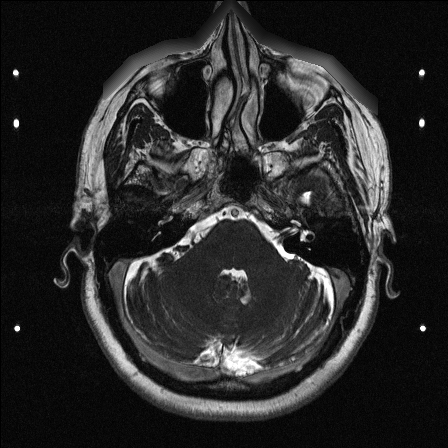
MRI through the posterior fossa, axial plane, 1.5 T. 64-year-old female patient; planning study for stereotactic radiosurgery. Anterior is up and the patient's left is on the viewer's right.
High-resolution T2-weighted (CISS), slice 31 of 80 (counted upward, 1.5 mm apart).
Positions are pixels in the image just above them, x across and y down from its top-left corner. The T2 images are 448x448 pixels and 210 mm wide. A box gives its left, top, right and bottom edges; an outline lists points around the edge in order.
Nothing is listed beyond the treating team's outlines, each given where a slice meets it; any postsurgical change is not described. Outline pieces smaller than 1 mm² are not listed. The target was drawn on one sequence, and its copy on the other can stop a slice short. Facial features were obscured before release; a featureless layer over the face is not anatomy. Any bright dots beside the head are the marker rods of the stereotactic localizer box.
Cochlea on the right, box x1=168, y1=216, x2=173, y2=221.
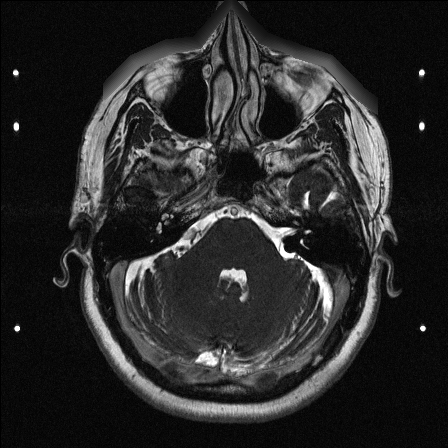
High-resolution T2-weighted (CISS), one slice higher (32/80).
Acoustic neuroma (vestibular schwannoma) on the right, box x1=184, y1=229, x2=196, y2=239. It measures 6 x 4.8 mm on this slice (longest diameter and the width at right angles to it).
Cochlea on the right, 2 parts, box x1=162, y1=213, x2=169, y2=220; box x1=170, y1=214, x2=174, y2=218.
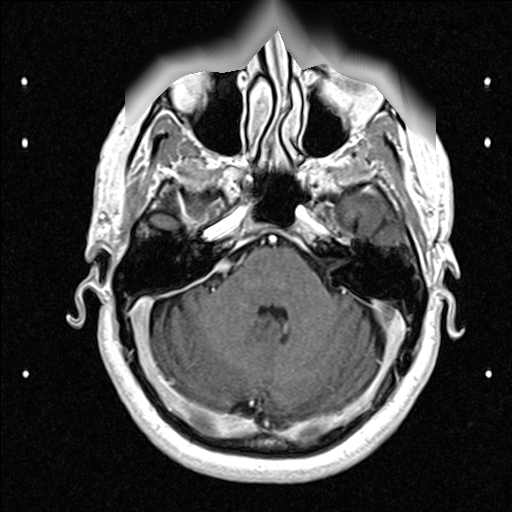
Nearly the same level, post-gadolinium T1-weighted, slice 33/120.
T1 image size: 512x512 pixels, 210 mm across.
Schwannoma, box x1=216, y1=261, x2=230, y2=272. It measures 5.9 x 4.5 mm on this slice (longest diameter and the width at right angles to it). The lesion enhances. This is the lowest slice with a tumor outline.
Cochlea on the right, box x1=200, y1=244, x2=204, y2=248.
These levels pass through the lower part of a right acoustic neuroma (vestibular schwannoma) that spans 9 mm from bottom to top.
The shortest distance from the tumor to the cochlea, over all slices, is 1.6 mm.